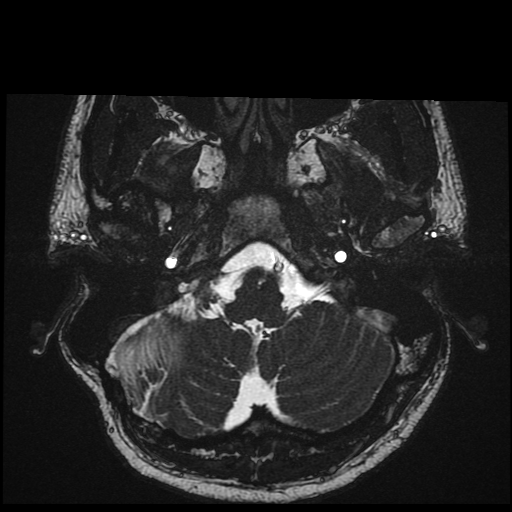
Axial MRI of the internal auditory canals at 1.5 T in a man, from routine clinical care. The patient's right is on the left of the image. The slices are somewhat oblique; heights and depths follow the stack.
Slice 21 of 76, heavily T2-weighted 3D FIESTA (0.5 mm spacing, numbered from below).
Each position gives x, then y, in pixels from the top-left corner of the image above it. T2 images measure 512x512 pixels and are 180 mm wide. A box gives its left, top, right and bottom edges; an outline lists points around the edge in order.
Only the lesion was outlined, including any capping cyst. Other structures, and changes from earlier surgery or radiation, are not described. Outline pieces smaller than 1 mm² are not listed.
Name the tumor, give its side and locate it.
There is a right-sided vestibular schwannoma, box {"x1": 189, "y1": 280, "x2": 200, "y2": 290}. Longest in-plane diameter 4.7 mm, perpendicular width 3 mm. The tumor's outline begins on this slice and continues upward.
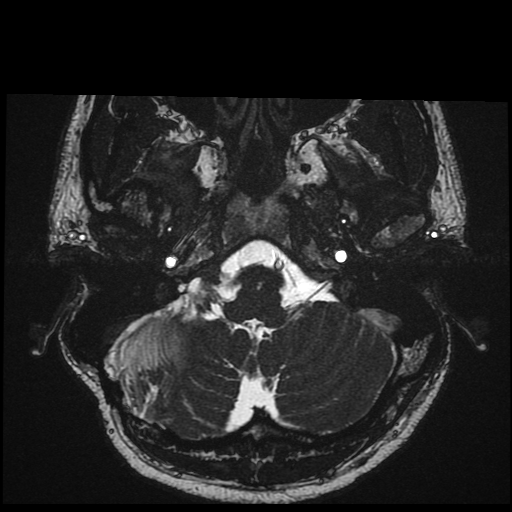
1 mm higher: slice 23/76.
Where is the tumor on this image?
Schwannoma, 2 parts, outline (221 269), (218 266), (214 266), (213 268), (209 269), (201 278), (193 278), (187 284), (186 290), (191 295), (198 295), (200 293), (201 283), (203 281), (211 283), (212 285), (220 285), (220 281), (218 278), (221 273); box {"x1": 182, "y1": 302, "x2": 197, "y2": 322}.
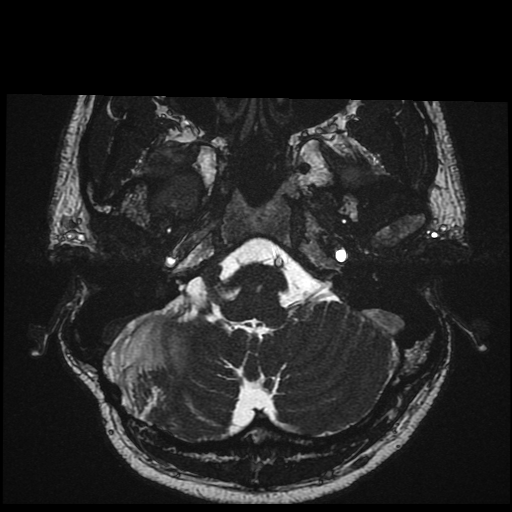
1 mm higher: slice 25/76.
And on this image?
Schwannoma, outline (222 266), (214 265), (201 277), (189 281), (186 291), (193 307), (181 315), (176 323), (183 324), (196 320), (199 311), (208 306), (207 288), (218 285). Longest in-plane diameter 26 mm, perpendicular width 11 mm.
These levels pass through the lower part of a right vestibular schwannoma that spans 14 mm from bottom to top.